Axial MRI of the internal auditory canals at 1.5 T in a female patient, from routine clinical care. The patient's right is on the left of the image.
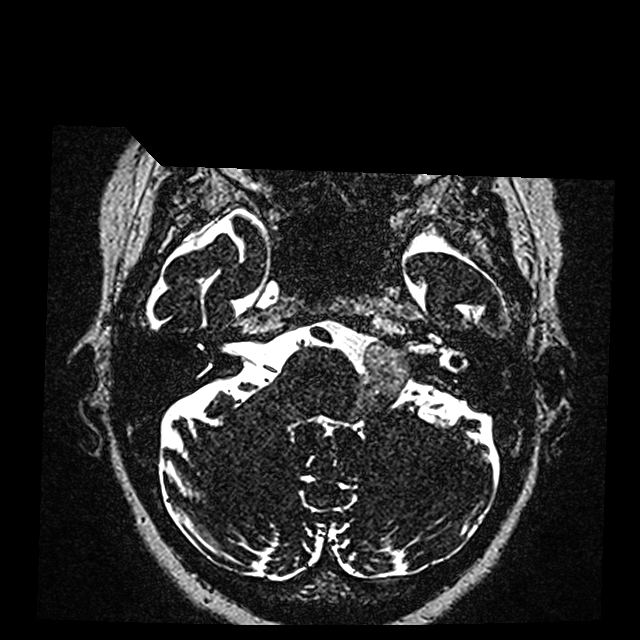
High-resolution T2-weighted (SPACE), slice 25 of 72 (counted upward, 0.6 mm apart).
Findings:
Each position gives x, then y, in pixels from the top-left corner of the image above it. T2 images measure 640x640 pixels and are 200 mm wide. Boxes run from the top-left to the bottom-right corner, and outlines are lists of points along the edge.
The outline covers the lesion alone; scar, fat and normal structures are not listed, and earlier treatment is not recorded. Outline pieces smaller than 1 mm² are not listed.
Left vestibular schwannoma: box {"x1": 363, "y1": 342, "x2": 410, "y2": 398}. On this slice it is 19 mm along its longest axis and 16 mm across. It is darker than the cerebrospinal fluid.
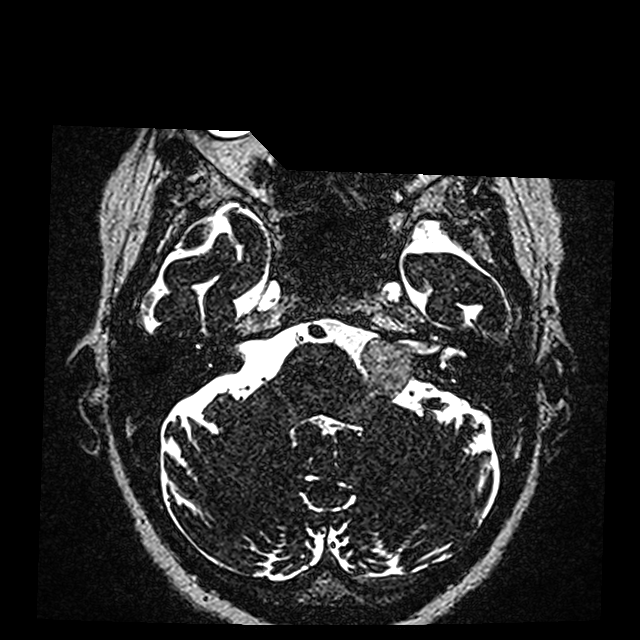
Slice 27 of 72, 1.2 mm higher.
The tumor on this image: box {"x1": 361, "y1": 338, "x2": 417, "y2": 401}. On this slice it is 21 mm along its longest axis and 18 mm across. Its signal is lower than that of CSF on this sequence.
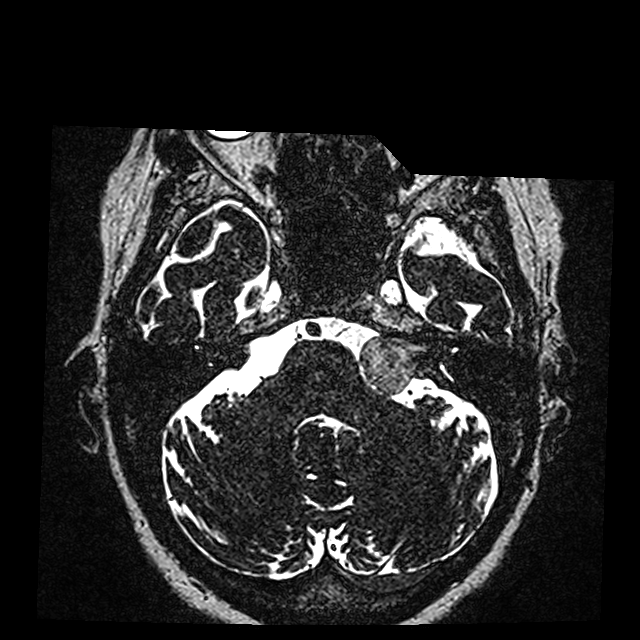
Slice 29 of 72, 1.2 mm higher.
The tumor on this image: box {"x1": 360, "y1": 337, "x2": 417, "y2": 395}. On this slice it is 20 mm along its longest axis and 17 mm across.
Summary:
Left vestibular schwannoma, 21 x 18 mm at its widest on T2, 17 mm craniocaudally; volume 2.9 cm³.